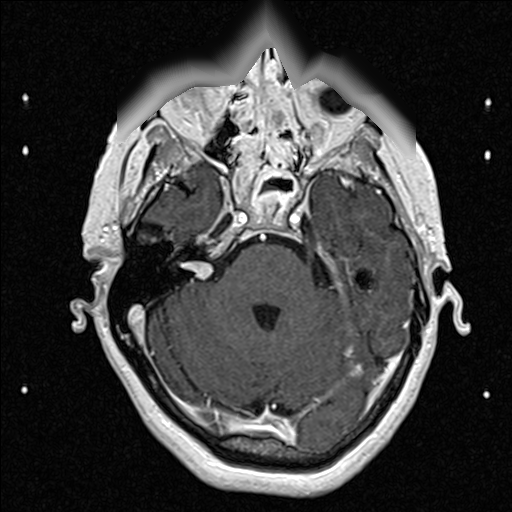
Stereotactic planning MRI (1.5 T), axial, 66-year-old woman. Standard radiological display.
Contrast-enhanced T1-weighted 3D gradient-echo, slice 43 of 160 (counted upward, 1 mm apart).
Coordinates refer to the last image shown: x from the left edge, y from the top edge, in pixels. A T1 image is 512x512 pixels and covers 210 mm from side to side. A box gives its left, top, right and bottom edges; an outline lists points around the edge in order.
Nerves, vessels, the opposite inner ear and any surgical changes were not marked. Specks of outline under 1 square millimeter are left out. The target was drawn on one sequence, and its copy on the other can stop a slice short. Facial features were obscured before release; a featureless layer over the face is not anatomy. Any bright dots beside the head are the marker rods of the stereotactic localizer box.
Acoustic neuroma (vestibular schwannoma) on the right, box {"x1": 180, "y1": 262, "x2": 213, "y2": 280}. It measures 14 x 7.2 mm on this slice (longest diameter and the width at right angles to it). It enhances strongly and fairly evenly.
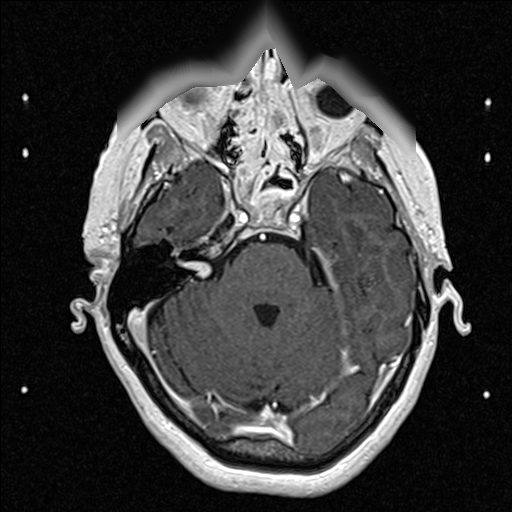
Next slice up, contrast-enhanced T1-weighted 3D gradient-echo (44 of 160).
Tumor: box {"x1": 180, "y1": 261, "x2": 212, "y2": 278}. It measures 13 x 6.4 mm on this slice (longest diameter and the width at right angles to it).
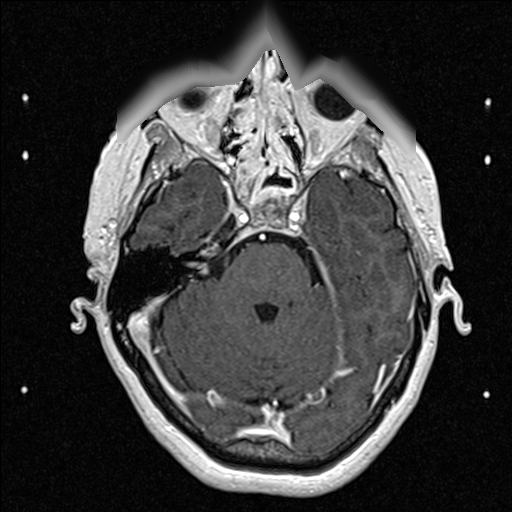
Next slice up, contrast-enhanced T1-weighted 3D gradient-echo (45 of 160).
Tumor: box {"x1": 188, "y1": 262, "x2": 208, "y2": 274}. It measures 8.8 x 4.5 mm on this slice (longest diameter and the width at right angles to it). It is bright after contrast. This slice clips the upper edge of the tumor.
These levels pass through the upper part of a right acoustic neuroma (vestibular schwannoma) that spans 6 mm from bottom to top.